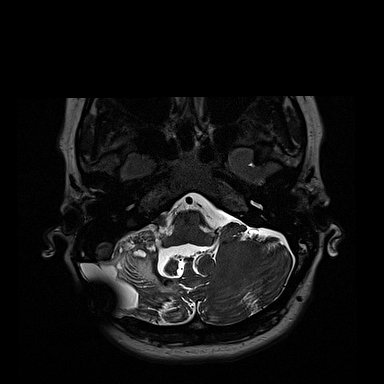
Routine MRI of the internal auditory meatuses and cerebellopontine angles, axial plane, 3 T, woman. The patient's left is on the viewer's right.
High-resolution T2-weighted (SPACE) image, slice 20/60 from the bottom; slice spacing 0.5 mm.
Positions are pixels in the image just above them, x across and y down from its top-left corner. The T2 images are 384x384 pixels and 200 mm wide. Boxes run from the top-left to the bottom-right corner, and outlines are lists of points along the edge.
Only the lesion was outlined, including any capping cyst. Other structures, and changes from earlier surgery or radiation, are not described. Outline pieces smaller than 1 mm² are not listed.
Right acoustic neuroma (vestibular schwannoma): outline (x=165, y=217), (x=163, y=215), (x=161, y=215), (x=158, y=219), (x=153, y=220), (x=152, y=224), (x=155, y=224), (x=157, y=226), (x=165, y=226). Longest in-plane diameter 7.6 mm, perpendicular width 5.9 mm. Its signal is lower than that of CSF on this sequence.
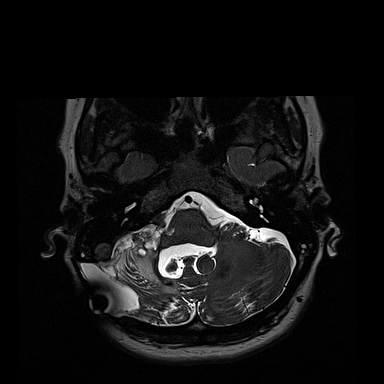
Slice 22 of 60.
Tumor: outline (x=158, y=213), (x=157, y=215), (x=154, y=216), (x=153, y=222), (x=157, y=223), (x=160, y=227), (x=165, y=228), (x=166, y=225), (x=163, y=222), (x=165, y=214). Longest in-plane diameter 8.5 mm, perpendicular width 7.3 mm. Compared with the bright fluid it appears gray.
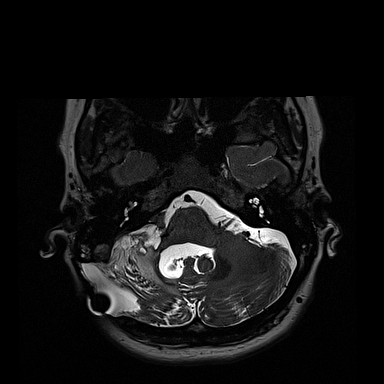
Slice 24 of 60.
Tumor: outline (x=164, y=213), (x=155, y=214), (x=154, y=216), (x=152, y=216), (x=150, y=218), (x=149, y=222), (x=154, y=223), (x=158, y=227), (x=158, y=229), (x=164, y=229), (x=166, y=227), (x=165, y=220), (x=164, y=220), (x=164, y=217), (x=166, y=214), (x=164, y=214). Longest in-plane diameter 9.7 mm, perpendicular width 9 mm. Compared with the bright fluid it appears gray.
These levels pass through the lower part of a right acoustic neuroma (vestibular schwannoma) that spans 20 mm from bottom to top.